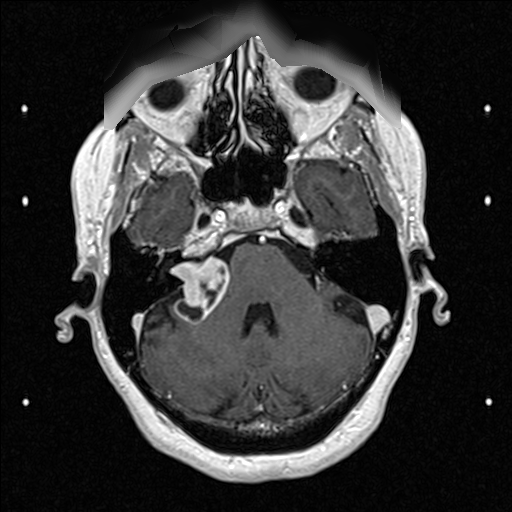
Axial MRI of the head at 1.5 T in a 68-year-old female patient, acquired for Gamma Knife radiosurgery planning. The patient's right is on the left of the image.
Contrast-enhanced T1-weighted image, slice 39/120 from the bottom; slice spacing 1.5 mm.
FINDINGS:
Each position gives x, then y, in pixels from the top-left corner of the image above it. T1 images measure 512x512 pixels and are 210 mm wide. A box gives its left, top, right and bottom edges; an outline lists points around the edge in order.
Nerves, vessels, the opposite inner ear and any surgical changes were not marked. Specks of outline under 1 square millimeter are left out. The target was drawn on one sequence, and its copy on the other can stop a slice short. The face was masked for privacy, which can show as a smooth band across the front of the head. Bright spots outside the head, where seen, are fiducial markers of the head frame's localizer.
On the patient's right side there is a vestibular schwannoma: outline [213,257], [227,265], [230,275], [229,284], [222,299], [206,319], [197,325], [192,324], [180,317], [174,310], [176,302], [185,298], [183,288], [185,283], [171,274], [170,270], [183,263], [200,263]. Longest in-plane diameter 29 mm, perpendicular width 24 mm. The enhancement is patchy, and part of the lesion stays darker.
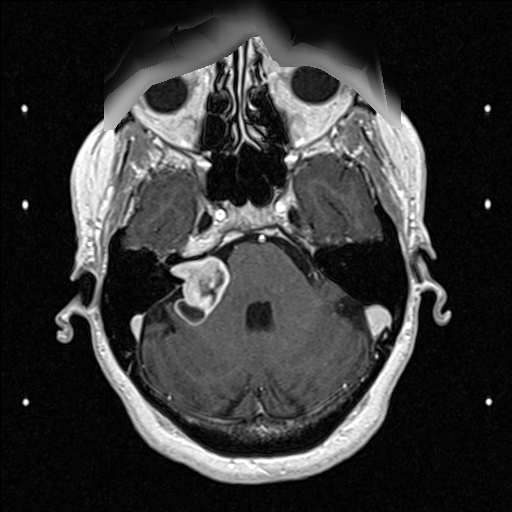
Contrast-enhanced T1-weighted, one slice higher (40/120).
Tumor: outline [197,326], [189,325], [174,309], [176,302], [184,298], [185,282], [173,275], [171,269], [181,263], [214,257], [226,267], [230,276], [230,282], [219,303], [205,321]. Longest in-plane diameter 30 mm, perpendicular width 25 mm. The enhancement is patchy, and part of the lesion stays darker.
IMPRESSION:
Right vestibular schwannoma, 30 x 25 mm at its widest on T1, 20 mm craniocaudally; volume 4.9 cm³.